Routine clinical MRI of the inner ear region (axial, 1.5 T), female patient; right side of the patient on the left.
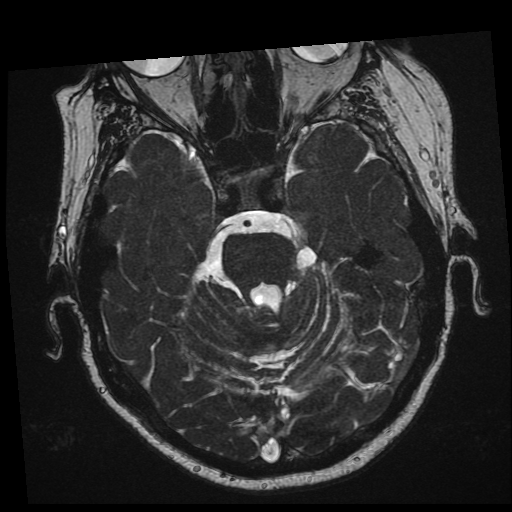
High-resolution T2-weighted (FIESTA), slice 57 of 72 (counted upward, 0.5 mm apart).
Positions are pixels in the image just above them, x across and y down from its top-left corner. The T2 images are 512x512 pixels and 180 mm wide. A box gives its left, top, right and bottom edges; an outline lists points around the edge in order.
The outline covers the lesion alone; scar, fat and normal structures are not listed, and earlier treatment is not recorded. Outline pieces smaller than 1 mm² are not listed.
On the patient's left side there is a vestibular schwannoma (acoustic neuroma): outline (311,248), (305,247), (305,248), (300,249), (300,251), (298,253), (298,256), (297,256), (297,269), (302,269), (302,268), (311,266), (312,264), (316,263), (317,254). It measures 8.8 x 7.3 mm on this slice (longest diameter and the width at right angles to it).
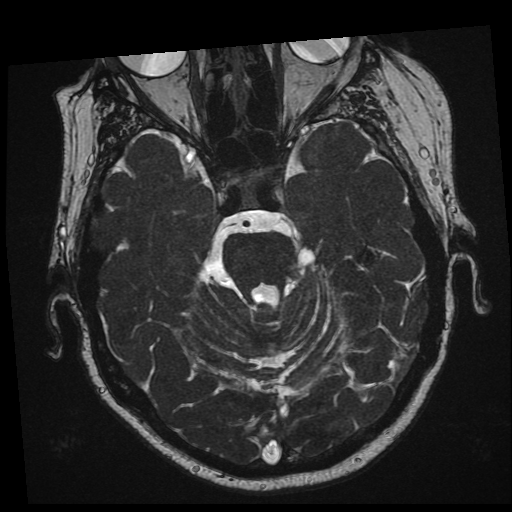
1 mm higher: slice 59/72.
Tumor: outline (309,248), (304,248), (299,251), (297,268), (301,268), (305,265), (309,265), (309,264), (312,264), (315,262), (315,255), (312,253), (312,251). It measures 8.1 x 6.8 mm on this slice (longest diameter and the width at right angles to it).
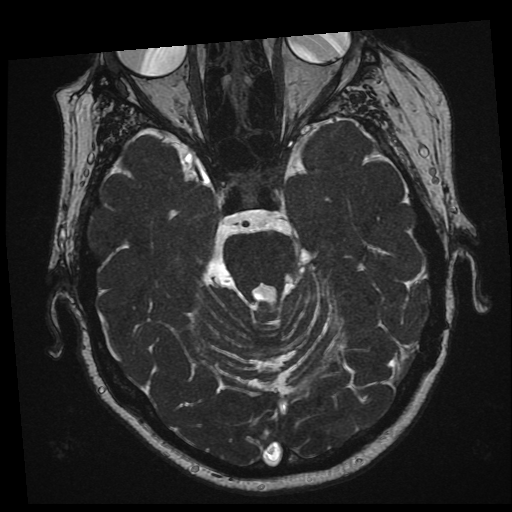
1 mm higher: slice 61/72.
Tumor: box (x1=299 y1=248 x2=312 y2=266). It measures 6.5 x 5.1 mm on this slice (longest diameter and the width at right angles to it).
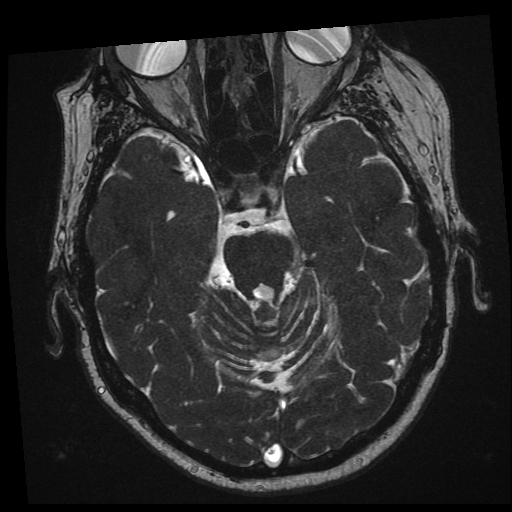
1 mm higher: slice 63/72.
Tumor: box (x1=302 y1=253 x2=306 y2=261). It measures 2.9 x 1.8 mm on this slice (longest diameter and the width at right angles to it). This is the highest slice with a tumor outline.
These levels pass through the upper part of the tumor, which is 18 mm tall in all.